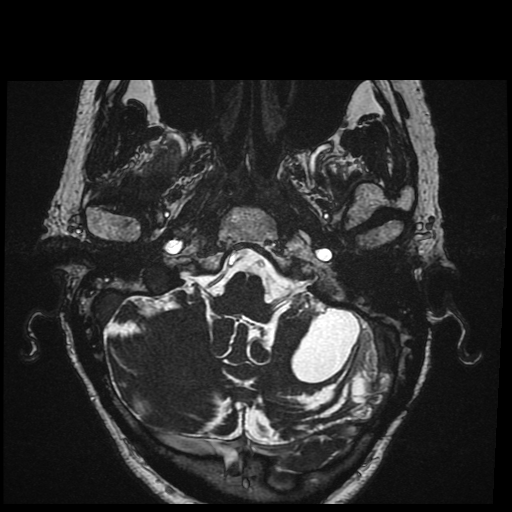
Routine MRI of the internal auditory meatuses and cerebellopontine angles, axial plane, 1.5 T, woman. The patient's left is on the viewer's right.
FIESTA image, slice 28/72 from the bottom; slice spacing 0.5 mm.
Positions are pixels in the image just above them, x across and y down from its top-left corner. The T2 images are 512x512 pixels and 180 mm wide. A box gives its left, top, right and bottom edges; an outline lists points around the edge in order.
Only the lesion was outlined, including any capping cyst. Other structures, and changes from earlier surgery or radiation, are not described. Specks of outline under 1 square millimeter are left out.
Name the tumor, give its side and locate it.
Left acoustic neuroma (vestibular schwannoma): outline (350, 312), (327, 309), (313, 319), (310, 330), (298, 344), (293, 355), (293, 368), (299, 380), (323, 382), (343, 367), (352, 345), (360, 337), (359, 323). It measures 30 x 18 mm on this slice (longest diameter and the width at right angles to it).
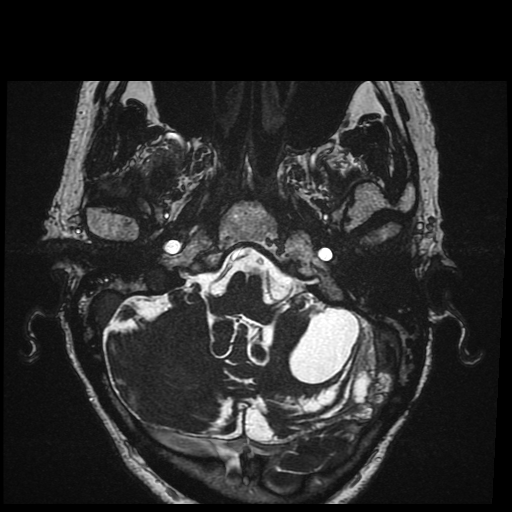
1 mm higher: slice 30/72.
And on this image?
Tumor: outline (348, 311), (323, 308), (319, 315), (311, 318), (309, 328), (291, 356), (290, 370), (296, 378), (304, 383), (323, 383), (347, 362), (352, 345), (359, 339), (357, 320). It measures 30 x 20 mm on this slice (longest diameter and the width at right angles to it).
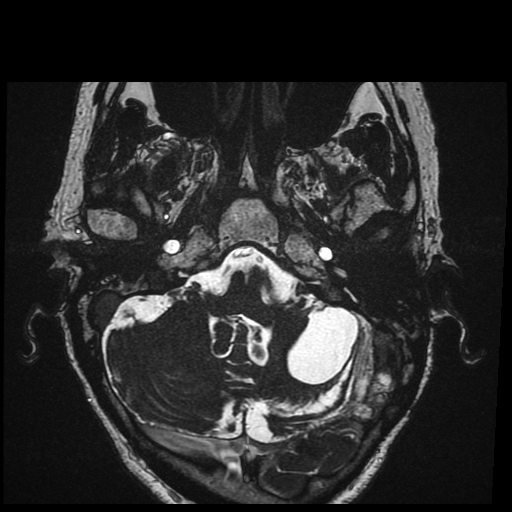
1 mm higher: slice 32/72.
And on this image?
Tumor: 2 parts, outline (347, 309), (324, 307), (309, 314), (307, 327), (288, 353), (290, 375), (303, 382), (322, 383), (339, 372), (347, 362), (351, 347), (359, 335), (358, 322); box [296, 282, 308, 297].
These levels pass through the middle part of a left acoustic neuroma (vestibular schwannoma) that spans 30 mm from bottom to top.